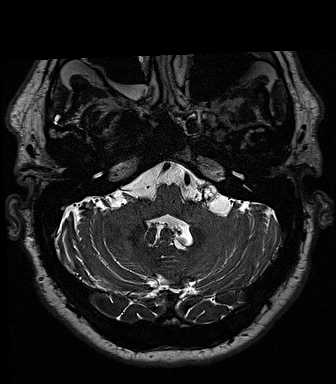
Routine clinical MRI of the inner ear region (axial, 3 T), man; right side of the patient on the left.
Slice 21 of 60, high-resolution T2-weighted (SPACE) (0.5 mm spacing, numbered from below).
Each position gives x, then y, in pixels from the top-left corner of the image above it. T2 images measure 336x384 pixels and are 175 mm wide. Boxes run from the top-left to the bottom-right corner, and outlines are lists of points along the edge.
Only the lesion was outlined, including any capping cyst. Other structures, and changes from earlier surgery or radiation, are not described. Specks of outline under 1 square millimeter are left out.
There is a left-sided vestibular schwannoma, outline [197,179], [196,190], [202,194], [203,196], [202,201], [206,202], [209,211], [214,214], [228,212], [230,209], [229,198], [217,192], [215,185], [210,184], [203,179]. Longest in-plane diameter 24 mm, perpendicular width 12 mm.
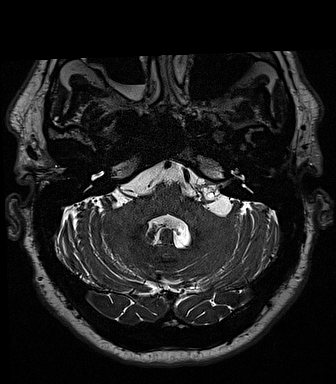
Slice 23 of 60, 1 mm higher.
Schwannoma, outline [198,179], [195,183], [195,188], [202,194], [201,202], [203,208], [218,217], [227,217], [233,209], [233,203], [228,195], [220,193], [220,189], [228,186], [229,181], [225,180], [221,183], [213,183], [204,178]. Longest in-plane diameter 25 mm, perpendicular width 19 mm.
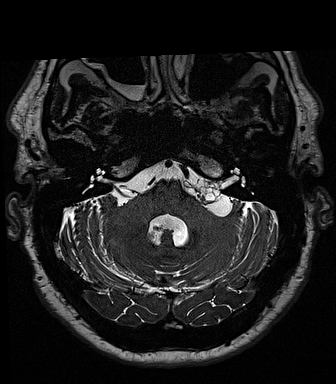
Slice 25 of 60, 1 mm higher.
Schwannoma, outline [190,172], [190,182], [195,187], [198,200], [202,206], [218,217], [225,217], [231,213], [233,203], [231,198], [223,193], [223,188], [237,181], [239,177], [234,175], [225,180], [212,181], [205,178], [199,178], [193,172]. Longest in-plane diameter 30 mm, perpendicular width 24 mm.
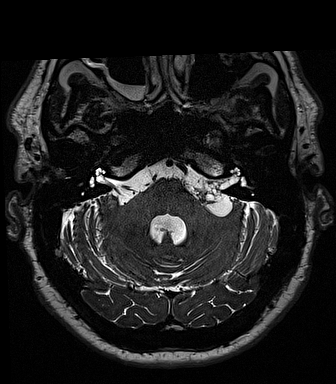
Slice 27 of 60, 1 mm higher.
Schwannoma, outline [183,176], [186,189], [195,195], [207,211], [217,217], [225,217], [230,214], [232,201], [228,195], [222,193], [222,190], [239,181], [239,177], [233,175], [224,179], [211,180], [199,176], [195,172], [188,172]. Longest in-plane diameter 31 mm, perpendicular width 24 mm.
These levels pass through the lower part of the tumor, which is 20 mm tall in all.